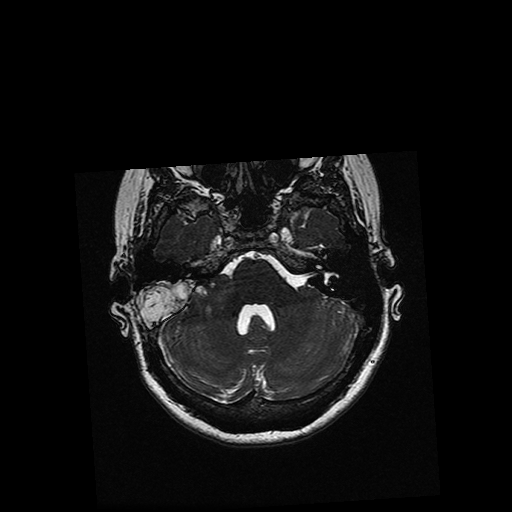
Routine MRI of the internal auditory meatuses and cerebellopontine angles, axial plane, 1.5 T, female patient. The patient's left is on the viewer's right.
High-resolution T2-weighted (FIESTA), slice 77 of 164 (counted upward, 0.4 mm apart).
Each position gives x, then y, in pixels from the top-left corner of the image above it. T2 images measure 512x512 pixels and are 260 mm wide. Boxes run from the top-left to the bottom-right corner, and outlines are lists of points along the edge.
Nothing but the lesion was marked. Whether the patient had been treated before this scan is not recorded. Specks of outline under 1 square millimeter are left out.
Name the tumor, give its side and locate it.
There is a right-sided acoustic neuroma (vestibular schwannoma), box {"x1": 204, "y1": 274, "x2": 231, "y2": 291}. Longest in-plane diameter 14 mm, perpendicular width 7.8 mm. It is darker than the cerebrospinal fluid.
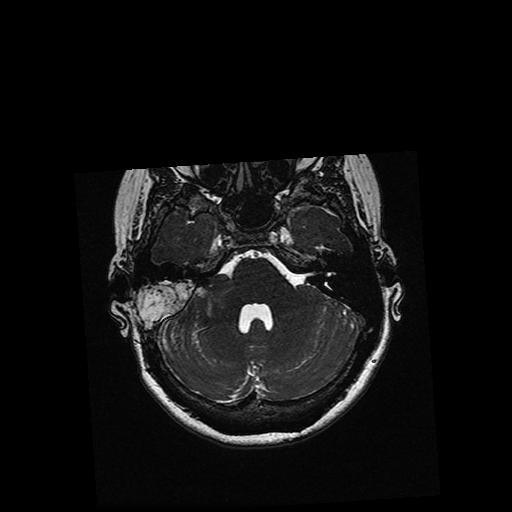
Slice 80 of 164.
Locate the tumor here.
Schwannoma, box {"x1": 203, "y1": 274, "x2": 233, "y2": 293}. Longest in-plane diameter 15 mm, perpendicular width 9.6 mm. Its signal is lower than that of CSF on this sequence.
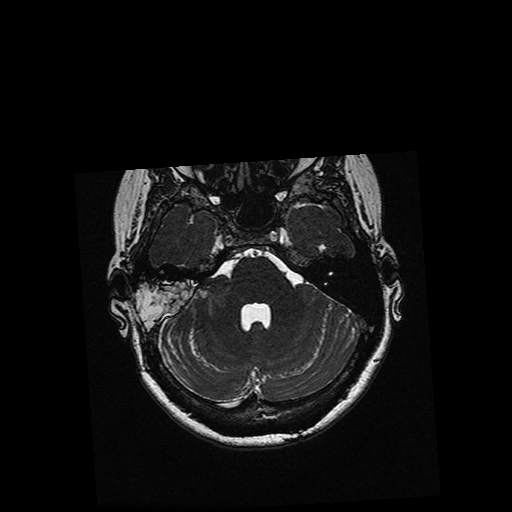
Slice 83 of 164.
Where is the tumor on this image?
Schwannoma, box {"x1": 202, "y1": 275, "x2": 230, "y2": 291}. Longest in-plane diameter 14 mm, perpendicular width 7.6 mm. It is darker than the cerebrospinal fluid.
These levels pass through the middle part of the tumor, which is 15 mm tall in all.